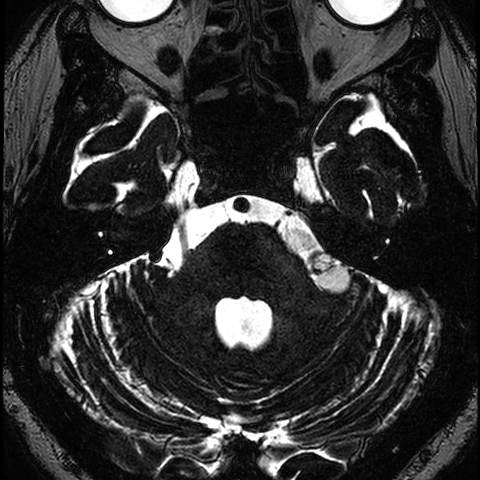
Routine clinical MRI of the inner ear region (axial, 3 T), man; right side of the patient on the left.
Heavily T2-weighted image, slice 26/40 from the bottom; slice spacing 0.5 mm.
Findings:
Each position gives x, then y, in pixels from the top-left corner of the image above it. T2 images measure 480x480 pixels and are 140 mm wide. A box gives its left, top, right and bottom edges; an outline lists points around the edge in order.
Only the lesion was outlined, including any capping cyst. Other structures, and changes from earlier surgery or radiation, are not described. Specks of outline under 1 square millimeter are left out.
There is a left-sided acoustic neuroma (vestibular schwannoma), outline [288,230], [286,240], [289,244], [289,250], [307,252], [309,254], [307,269], [314,285], [323,292], [330,294], [343,292], [350,283], [352,276], [350,268], [334,256], [316,251], [314,249], [316,241], [304,229]. Longest in-plane diameter 24 mm, perpendicular width 11 mm. Its signal is lower than that of CSF on this sequence.
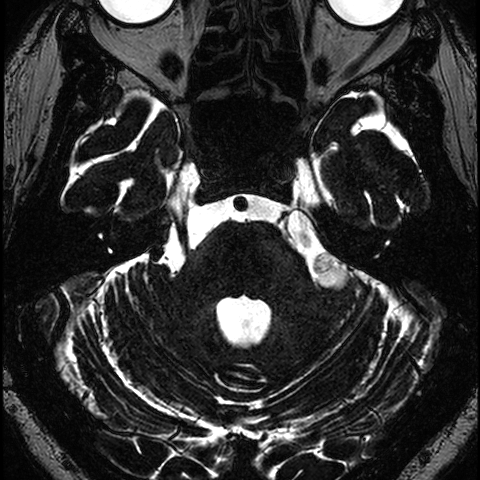
Slice 28 of 40, 1 mm higher.
Tumor: 2 parts, box {"left": 313, "top": 252, "right": 348, "bottom": 291}; box {"left": 299, "top": 233, "right": 310, "bottom": 248}. Compared with the bright fluid it appears gray.
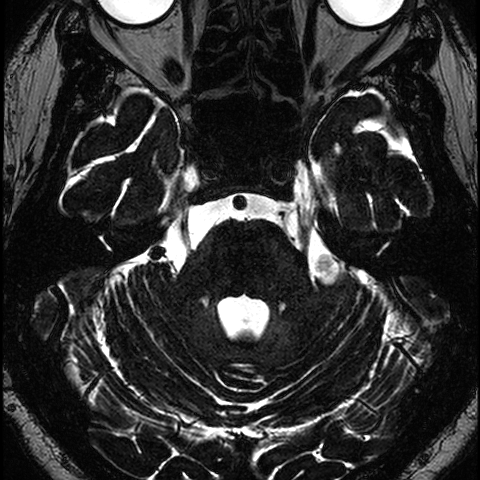
Slice 30 of 40, 1 mm higher.
Tumor: box {"left": 317, "top": 254, "right": 339, "bottom": 286}. Longest in-plane diameter 9.8 mm, perpendicular width 6.1 mm. Its signal is lower than that of CSF on this sequence.
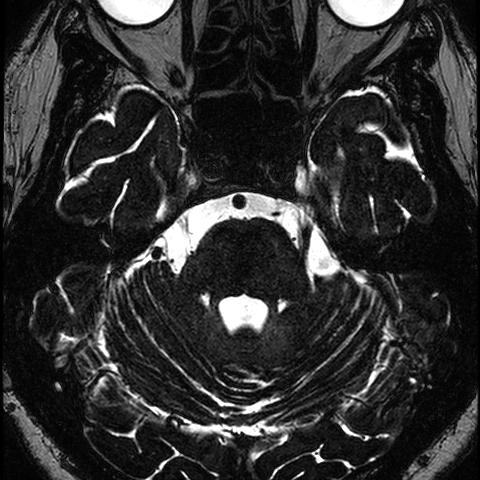
Slice 32 of 40, 1 mm higher.
Tumor: box {"left": 318, "top": 256, "right": 331, "bottom": 270}. Longest in-plane diameter 4.8 mm, perpendicular width 4.2 mm. This is the highest slice with a tumor outline.
Impression:
These levels pass through the upper part of a left acoustic neuroma (vestibular schwannoma) that spans 13 mm from bottom to top.